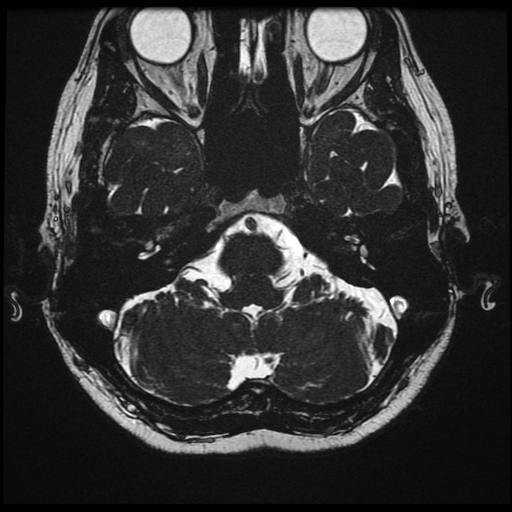
Axial 1.5 T MRI through the temporal bones and posterior fossa of a female patient; standard radiological display.
High-resolution T2-weighted (FIESTA) image, slice 31/64 from the bottom; slice spacing 0.5 mm.
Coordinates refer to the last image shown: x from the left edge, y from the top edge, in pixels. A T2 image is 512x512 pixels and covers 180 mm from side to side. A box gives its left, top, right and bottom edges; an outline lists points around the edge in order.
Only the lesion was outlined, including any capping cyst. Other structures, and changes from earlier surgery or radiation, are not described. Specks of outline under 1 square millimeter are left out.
Vestibular schwannoma on the left, box {"x1": 333, "y1": 244, "x2": 351, "y2": 253}. It measures 6.6 x 4.4 mm on this slice (longest diameter and the width at right angles to it).
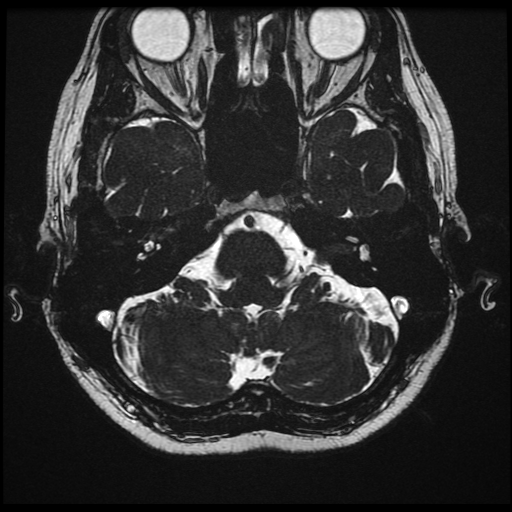
Slice 33 of 64, 1 mm higher.
The tumor on this image: outline (353 245), (348 242), (335 242), (333 244), (323 246), (317 252), (316 261), (318 264), (323 264), (323 263), (328 262), (330 260), (334 260), (335 258), (349 254), (353 251). It measures 14 x 6.1 mm on this slice (longest diameter and the width at right angles to it). It is darker than the cerebrospinal fluid.
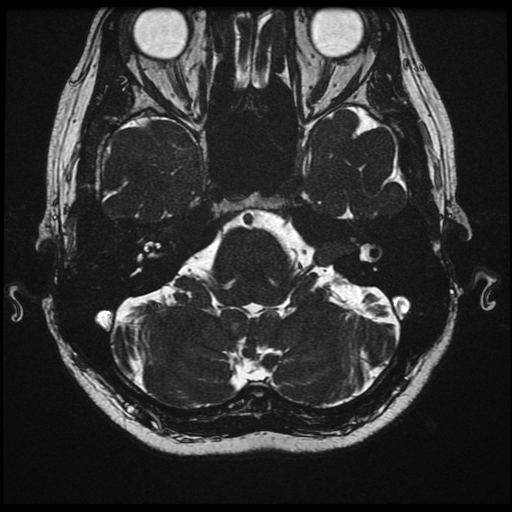
Slice 35 of 64, 1 mm higher.
The tumor on this image: outline (359 246), (355 244), (352 240), (328 241), (323 243), (322 245), (319 245), (315 249), (314 261), (317 266), (325 267), (337 261), (338 259), (357 251). It measures 17 x 8.3 mm on this slice (longest diameter and the width at right angles to it).
These levels pass through the lower part of the tumor, which is 7 mm tall in all.